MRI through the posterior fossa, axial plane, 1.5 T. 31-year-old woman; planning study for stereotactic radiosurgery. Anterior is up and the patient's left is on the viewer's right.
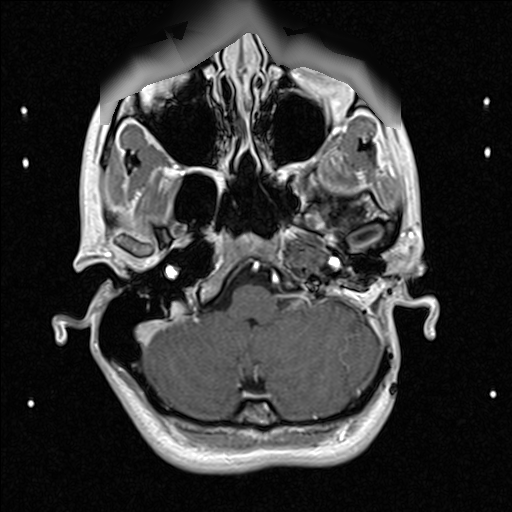
Slice 29 of 120, T1-weighted with contrast (1.5 mm spacing, numbered from below).
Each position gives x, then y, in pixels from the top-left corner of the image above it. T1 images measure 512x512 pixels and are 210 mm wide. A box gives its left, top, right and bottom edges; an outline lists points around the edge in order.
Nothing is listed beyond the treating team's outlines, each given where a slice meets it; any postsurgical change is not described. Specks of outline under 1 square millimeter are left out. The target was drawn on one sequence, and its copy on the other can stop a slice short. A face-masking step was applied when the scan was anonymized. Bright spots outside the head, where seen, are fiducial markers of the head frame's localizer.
Left acoustic neuroma (vestibular schwannoma): box x1=301, y1=293, x2=306, y2=296. It measures 2.3 x 1.3 mm on this slice (longest diameter and the width at right angles to it). It is bright after contrast. This slice clips the lower edge of the tumor.
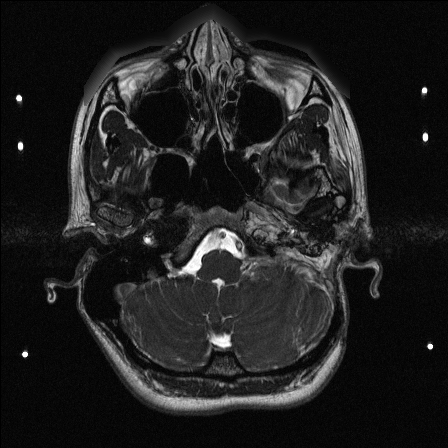
Slice 21 of 80, CISS (1.5 mm spacing, numbered from below).
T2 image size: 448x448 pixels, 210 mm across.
Tumor: box x1=255, y1=257, x2=274, y2=265. It measures 9.4 x 3.6 mm on this slice (longest diameter and the width at right angles to it).
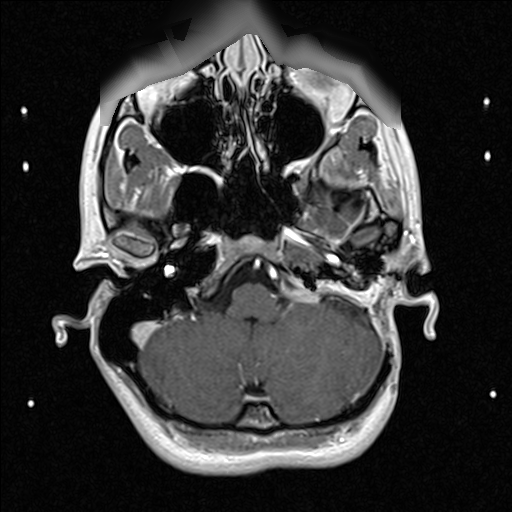
Nearly the same level, T1-weighted with contrast, slice 30/120.
Tumor: box x1=287, y1=290, x2=320, y2=303. It measures 14 x 5.2 mm on this slice (longest diameter and the width at right angles to it). The lesion enhances fairly homogeneously.
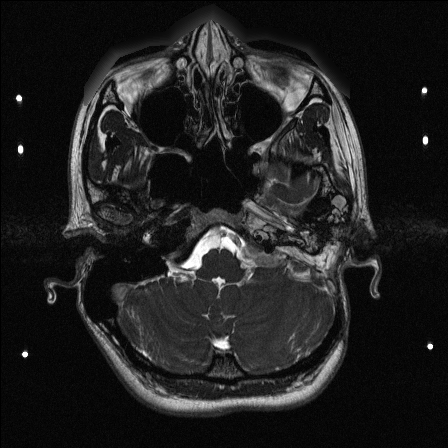
CISS, one slice higher (22/80).
Tumor: box x1=244, y1=246, x2=283, y2=267. It measures 18 x 8.7 mm on this slice (longest diameter and the width at right angles to it). Its signal is lower than that of CSF on this sequence.
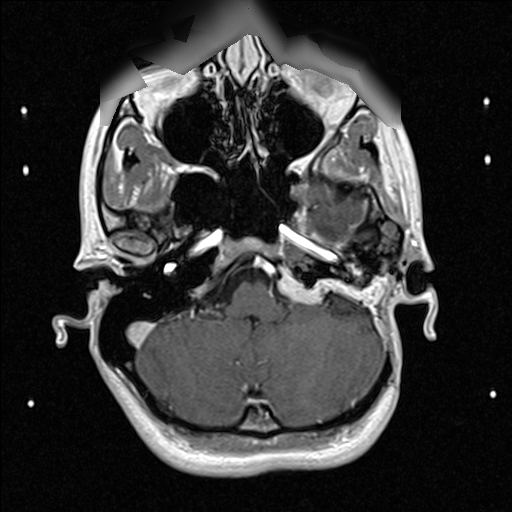
Nearly the same level, T1-weighted with contrast, slice 31/120.
Tumor: box x1=278, y1=275, x2=328, y2=304. It measures 20 x 9.9 mm on this slice (longest diameter and the width at right angles to it).
These levels pass through the lower part of the tumor, which is 24 mm tall in all.